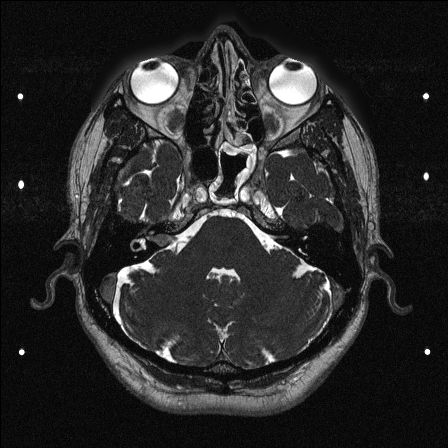
Axial MRI of the head at 1.5 T in a 46-year-old man, acquired for Gamma Knife radiosurgery planning. The patient's right is on the left of the image.
Slice 17 of 80, heavily T2-weighted 3D CISS (1 mm spacing, numbered from below).
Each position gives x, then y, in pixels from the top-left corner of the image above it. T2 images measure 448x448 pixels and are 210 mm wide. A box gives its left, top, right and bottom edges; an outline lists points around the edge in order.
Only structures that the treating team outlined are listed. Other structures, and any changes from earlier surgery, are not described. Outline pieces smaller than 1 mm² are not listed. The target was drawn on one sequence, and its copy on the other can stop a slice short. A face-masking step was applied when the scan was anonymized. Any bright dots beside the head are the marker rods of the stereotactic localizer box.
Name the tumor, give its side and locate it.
Right vestibular schwannoma: outline (173, 239), (169, 243), (163, 247), (148, 239), (149, 236), (154, 236), (160, 234), (170, 235). Longest in-plane diameter 12 mm, perpendicular width 6.3 mm. Compared with the bright fluid it appears gray.
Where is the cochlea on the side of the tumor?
The right cochlea: box [149, 231, 154, 234].
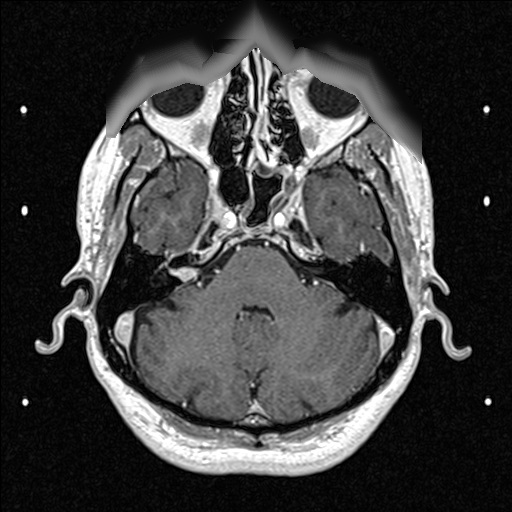
Nearly the same level, T1-weighted with contrast, slice 57/160.
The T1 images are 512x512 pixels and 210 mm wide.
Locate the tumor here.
Schwannoma, outline (170, 273), (170, 270), (176, 270), (183, 267), (194, 268), (198, 272), (193, 278), (186, 282), (183, 282), (178, 277). Longest in-plane diameter 12 mm, perpendicular width 6.4 mm. It enhances strongly and fairly evenly.
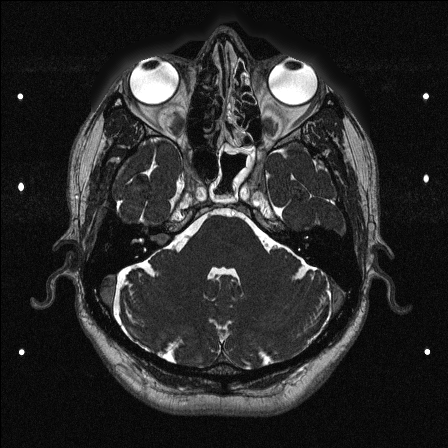
Slice 18 of 80, heavily T2-weighted 3D CISS.
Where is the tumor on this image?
Schwannoma, outline (150, 238), (152, 240), (156, 242), (162, 246), (170, 240), (171, 237), (167, 234), (162, 233), (152, 235). Longest in-plane diameter 9.5 mm, perpendicular width 6 mm. It is darker than the cerebrospinal fluid.
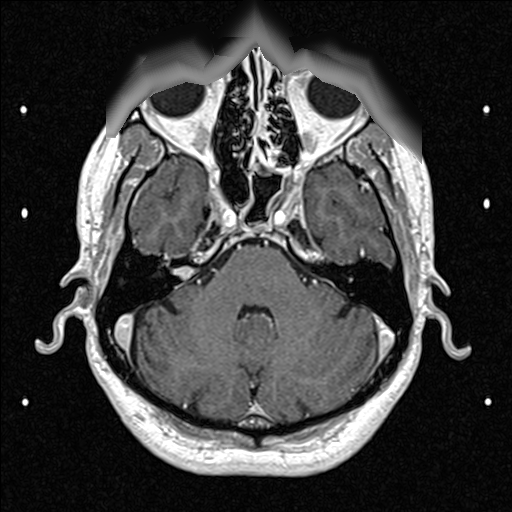
Nearly the same level, T1-weighted with contrast, slice 58/160.
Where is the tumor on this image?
Schwannoma, outline (195, 271), (194, 274), (186, 281), (183, 280), (179, 276), (174, 275), (172, 272), (174, 269), (185, 266), (191, 267). Longest in-plane diameter 9.5 mm, perpendicular width 6 mm.
The tumor is at its widest on T1 slice 57: 12 x 6.4 mm. Over all slices it is 9 mm tall, with a volume of 0.26 cm³.
Over all slices, the tumor's outline comes within 1 mm of the cochlea's.